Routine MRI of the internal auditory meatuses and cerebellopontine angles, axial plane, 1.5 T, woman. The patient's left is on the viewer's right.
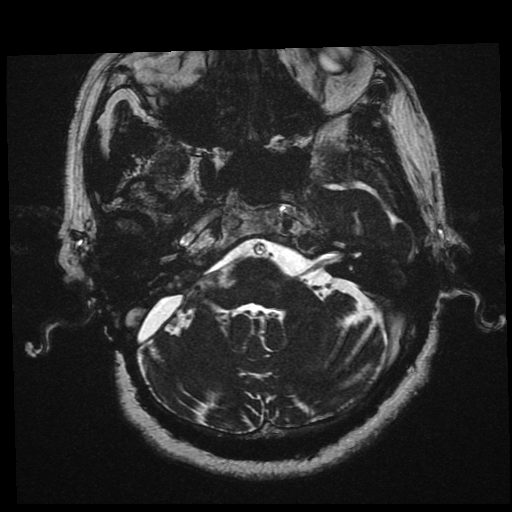
High-resolution T2-weighted (FIESTA), slice 36 of 64 (counted upward, 0.5 mm apart).
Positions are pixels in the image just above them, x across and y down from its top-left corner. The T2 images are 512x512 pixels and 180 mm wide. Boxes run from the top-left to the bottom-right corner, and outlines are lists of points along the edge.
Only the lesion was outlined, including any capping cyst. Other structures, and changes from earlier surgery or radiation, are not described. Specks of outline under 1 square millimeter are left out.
On the patient's right side there is a vestibular schwannoma (acoustic neuroma): box x1=183, y1=271, x2=204, y2=282. On this slice it is 7.5 mm along its longest axis and 4 mm across. This is the lowest slice with a tumor outline.
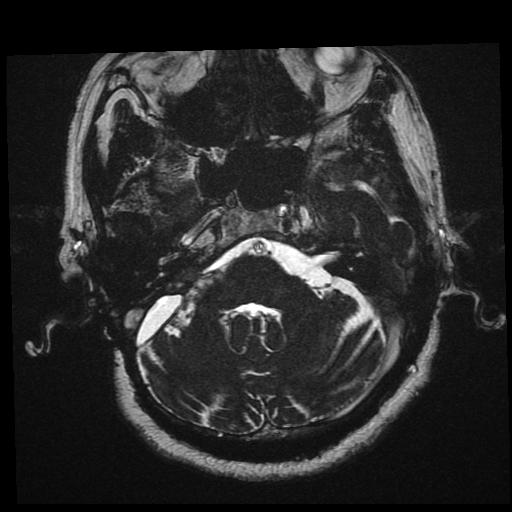
Slice 38 of 64.
Schwannoma, box x1=183, y1=269, x2=198, y2=284. On this slice it is 6.4 mm along its longest axis and 5.5 mm across.
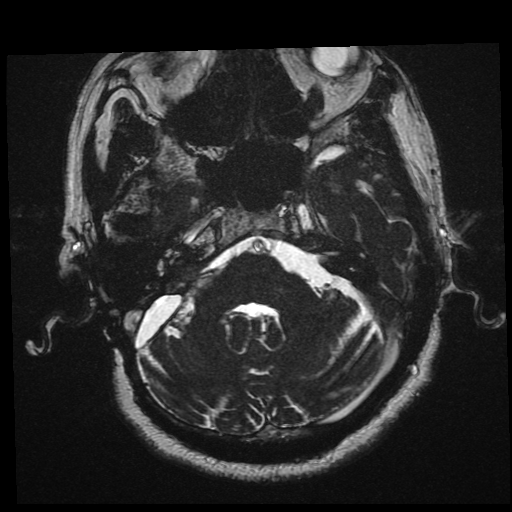
Slice 40 of 64.
Schwannoma, outline (x=198, y=267), (x=185, y=267), (x=185, y=269), (x=181, y=273), (x=179, y=273), (x=179, y=278), (x=176, y=281), (x=173, y=281), (x=170, y=284), (x=166, y=285), (x=165, y=287), (x=166, y=293), (x=175, y=292), (x=178, y=288), (x=182, y=288), (x=187, y=283), (x=195, y=283), (x=198, y=275). On this slice it is 14 mm along its longest axis and 6.5 mm across. It is darker than the cerebrospinal fluid.
These levels pass through the lower part of a right vestibular schwannoma (acoustic neuroma) that spans 12 mm from bottom to top.